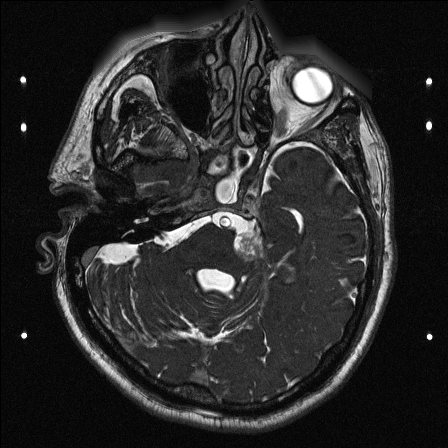
MRI through the posterior fossa, axial plane, 1.5 T. 71-year-old man; planning study for stereotactic radiosurgery. Anterior is up and the patient's left is on the viewer's right.
High-resolution T2-weighted (CISS), slice 30 of 80 (counted upward, 1.5 mm apart).
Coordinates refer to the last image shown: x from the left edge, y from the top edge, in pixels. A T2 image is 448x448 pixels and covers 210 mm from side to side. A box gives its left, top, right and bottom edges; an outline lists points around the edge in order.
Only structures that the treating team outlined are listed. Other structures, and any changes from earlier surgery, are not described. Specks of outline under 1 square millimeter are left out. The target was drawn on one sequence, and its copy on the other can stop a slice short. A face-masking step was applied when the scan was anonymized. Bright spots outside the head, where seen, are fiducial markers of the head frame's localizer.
Left vestibular schwannoma: box {"x1": 232, "y1": 232, "x2": 260, "y2": 262}. It measures 15 x 13 mm on this slice (longest diameter and the width at right angles to it).
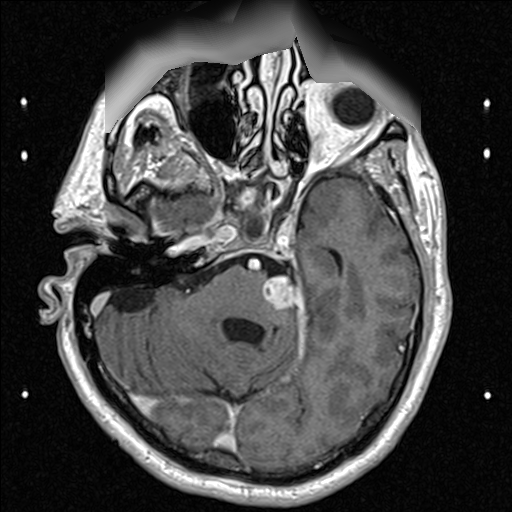
Contrast-enhanced T1-weighted image at about the same level (slice 37 of 120).
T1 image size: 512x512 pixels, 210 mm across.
Tumor: box {"x1": 262, "y1": 275, "x2": 295, "y2": 310}. It measures 16 x 13 mm on this slice (longest diameter and the width at right angles to it). It enhances and is brighter than brain.
This level passes through the upper part of the tumor, which is 27 mm tall in all.